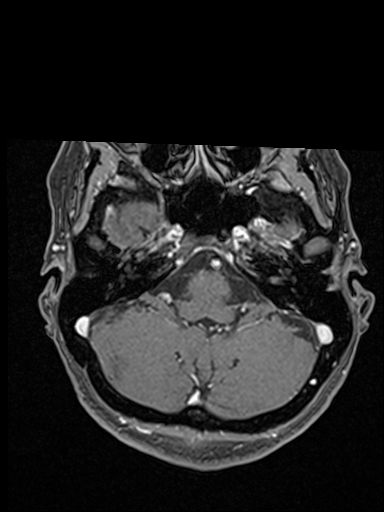
Axial MRI of the internal auditory canals at 1.5 T in a woman, from routine clinical care. The patient's right is on the left of the image.
Contrast-enhanced T1-weighted, slice 16 of 36 (counted upward, 0.9 mm apart).
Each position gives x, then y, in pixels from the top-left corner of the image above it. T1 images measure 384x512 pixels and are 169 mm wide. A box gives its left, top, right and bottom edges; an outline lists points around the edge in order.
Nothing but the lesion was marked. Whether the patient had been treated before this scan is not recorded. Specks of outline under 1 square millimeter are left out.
Left vestibular schwannoma: box (x1=271 y1=277 x2=281 y2=284). Longest in-plane diameter 4.7 mm, perpendicular width 3.7 mm. This slice clips the lower edge of the tumor.
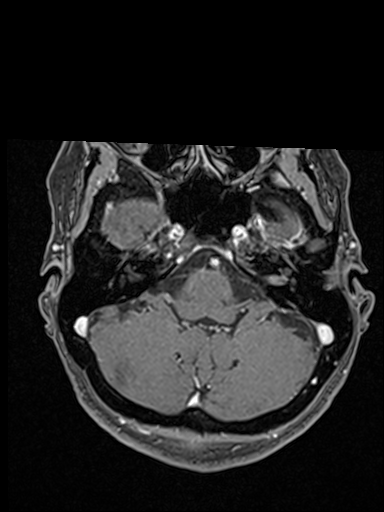
Slice 17 of 36, 0.9 mm higher.
Tumor: box (x1=266 y1=275 x2=288 y2=285). Longest in-plane diameter 10 mm, perpendicular width 5.4 mm.
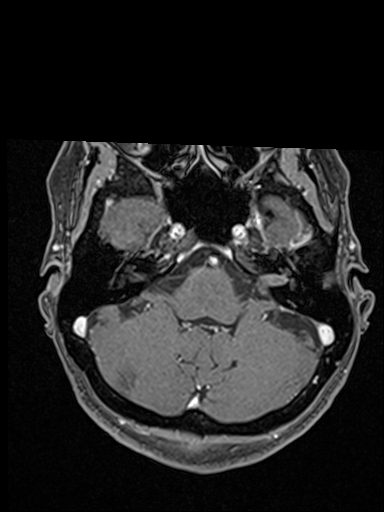
Slice 18 of 36, 0.9 mm higher.
Tumor: box (x1=257 y1=274 x2=288 y2=296). Longest in-plane diameter 14 mm, perpendicular width 9.2 mm.
These levels pass through the lower part of a left vestibular schwannoma that spans 8.2 mm from bottom to top.